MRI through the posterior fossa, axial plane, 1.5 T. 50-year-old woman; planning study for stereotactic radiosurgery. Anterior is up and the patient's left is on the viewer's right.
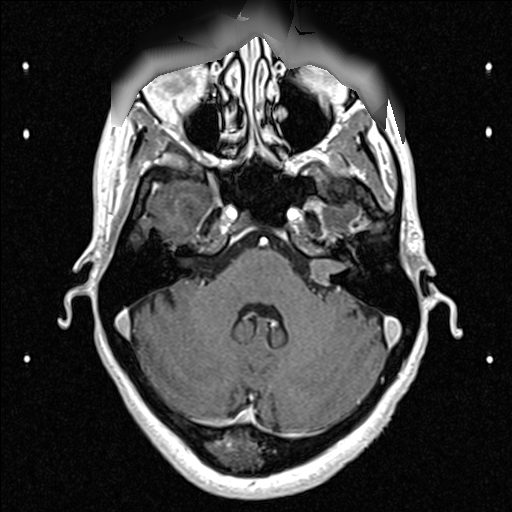
Contrast-enhanced T1-weighted 3D gradient-echo, slice 36 of 120 (counted upward, 1.5 mm apart).
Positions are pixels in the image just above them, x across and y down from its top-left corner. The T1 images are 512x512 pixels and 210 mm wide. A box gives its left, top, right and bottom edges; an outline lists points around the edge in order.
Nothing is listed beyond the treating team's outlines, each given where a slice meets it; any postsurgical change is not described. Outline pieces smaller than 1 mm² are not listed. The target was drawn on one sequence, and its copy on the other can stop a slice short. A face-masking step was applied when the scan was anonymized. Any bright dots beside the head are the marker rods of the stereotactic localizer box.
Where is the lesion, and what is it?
Left vestibular schwannoma (acoustic neuroma): box [310, 259, 346, 286]. On this slice it is 15 mm along its longest axis and 12 mm across.
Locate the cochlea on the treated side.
Left cochlea: box [339, 254, 350, 262].
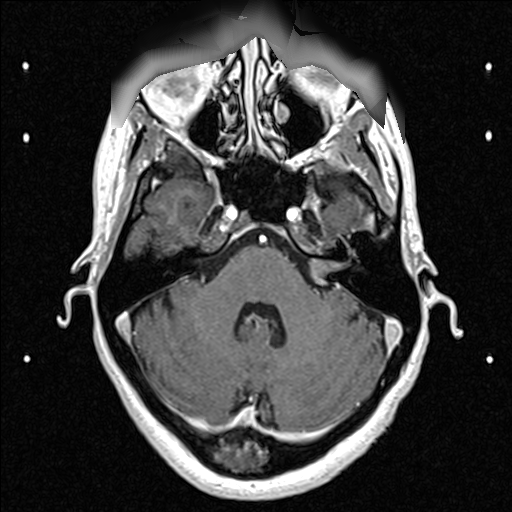
Next slice up, contrast-enhanced T1-weighted 3D gradient-echo (37 of 120).
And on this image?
Tumor: box [310, 259, 346, 284]. On this slice it is 15 mm along its longest axis and 10 mm across.
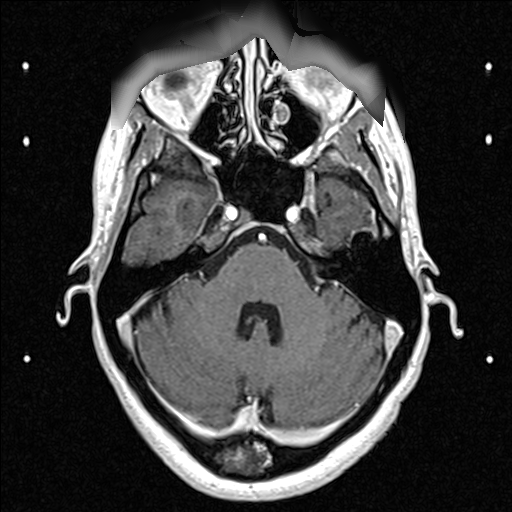
Next slice up, contrast-enhanced T1-weighted 3D gradient-echo (38 of 120).
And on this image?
Tumor: box [321, 266, 324, 269]. On this slice it is 1.5 mm along its longest axis and 1.3 mm across. The tumor's outline ends on this slice.
Left vestibular schwannoma (acoustic neuroma), 15 x 12 mm at its widest on T1, 7.5 mm craniocaudally; volume 0.44 cm³.
The shortest distance from the tumor to the cochlea, over all slices, is 1.3 mm.